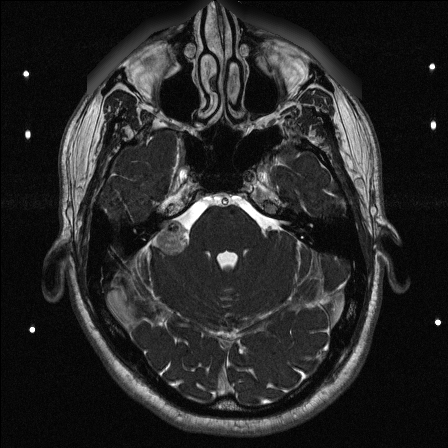
Axial MRI of the head at 1.5 T in a 44-year-old male patient, acquired for Gamma Knife radiosurgery planning. The patient's right is on the left of the image.
High-resolution T2-weighted (CISS) image, slice 30/80 from the bottom; slice spacing 1.5 mm.
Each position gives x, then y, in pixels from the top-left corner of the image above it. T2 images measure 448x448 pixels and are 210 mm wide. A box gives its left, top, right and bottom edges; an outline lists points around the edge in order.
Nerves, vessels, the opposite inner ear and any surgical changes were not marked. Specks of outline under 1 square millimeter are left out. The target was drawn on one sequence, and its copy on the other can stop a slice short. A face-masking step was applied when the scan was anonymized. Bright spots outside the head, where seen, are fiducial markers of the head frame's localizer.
Vestibular schwannoma on the right, outline (175,219), (183,226), (185,238), (183,250), (172,254), (167,253), (161,248), (158,244), (156,237), (161,230), (161,227), (164,223). It measures 17 x 13 mm on this slice (longest diameter and the width at right angles to it). It is darker than the cerebrospinal fluid.
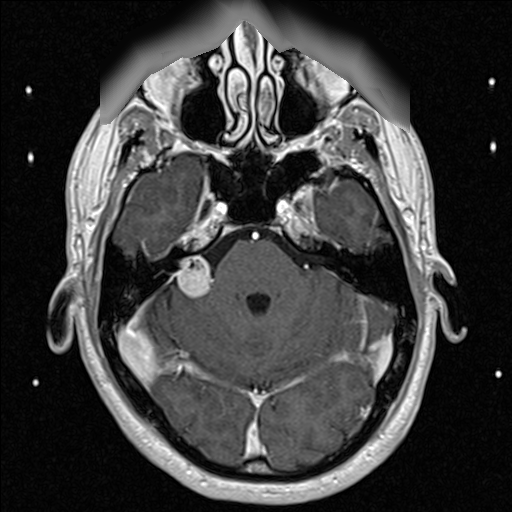
Post-gadolinium T1-weighted image at about the same level (slice 37 of 120).
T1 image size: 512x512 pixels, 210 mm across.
The tumor on this image: outline (209,290), (204,295), (196,297), (188,296), (180,289), (177,277), (182,270), (181,264), (184,259), (196,256), (201,256), (206,261), (210,269). It measures 17 x 14 mm on this slice (longest diameter and the width at right angles to it). The lesion enhances.
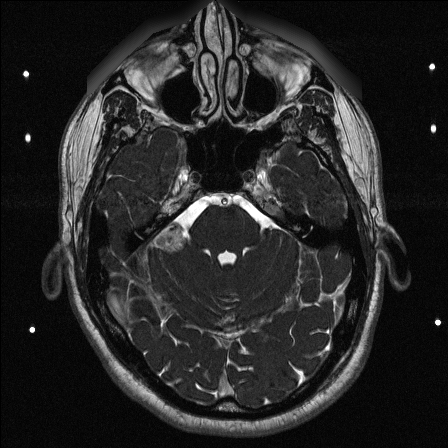
Next slice up, high-resolution T2-weighted (CISS) (31 of 80).
The tumor on this image: outline (178,223), (182,229), (183,235), (180,247), (170,251), (159,246), (157,243), (157,238), (158,234), (171,221), (175,221). It measures 14 x 12 mm on this slice (longest diameter and the width at right angles to it).
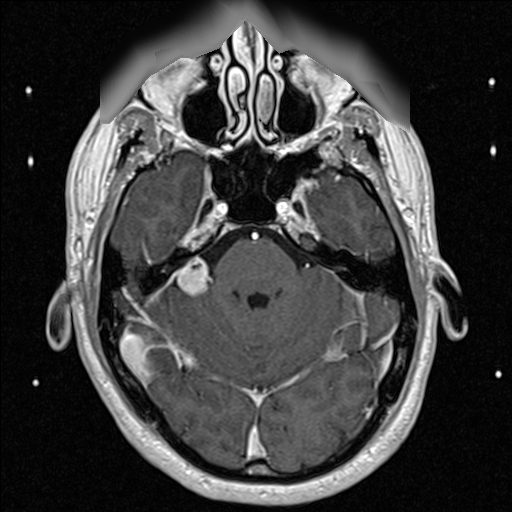
Post-gadolinium T1-weighted image at about the same level (slice 38 of 120).
The tumor on this image: outline (196,257), (199,257), (204,262), (207,267), (209,276), (206,282), (207,290), (194,296), (182,289), (178,284), (177,277), (178,273), (188,262), (193,260). It measures 16 x 13 mm on this slice (longest diameter and the width at right angles to it).
These levels pass through the upper part of a right vestibular schwannoma that spans 15 mm from bottom to top.